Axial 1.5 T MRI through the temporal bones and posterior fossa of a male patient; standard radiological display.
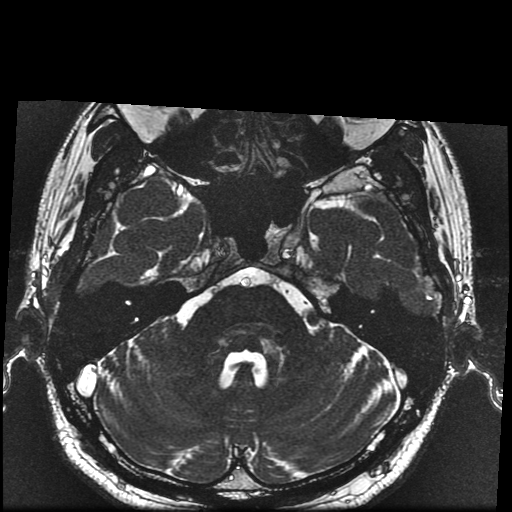
FIESTA, slice 36 of 56 (counted upward, 0.5 mm apart).
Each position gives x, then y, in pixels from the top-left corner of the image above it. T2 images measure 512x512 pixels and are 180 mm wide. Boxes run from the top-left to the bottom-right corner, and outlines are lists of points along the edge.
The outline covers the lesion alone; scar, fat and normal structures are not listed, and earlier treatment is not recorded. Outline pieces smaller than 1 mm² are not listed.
Left vestibular schwannoma: box (x1=308 y1=312 x2=318 y2=325). It measures 5 x 4.5 mm on this slice (longest diameter and the width at right angles to it).
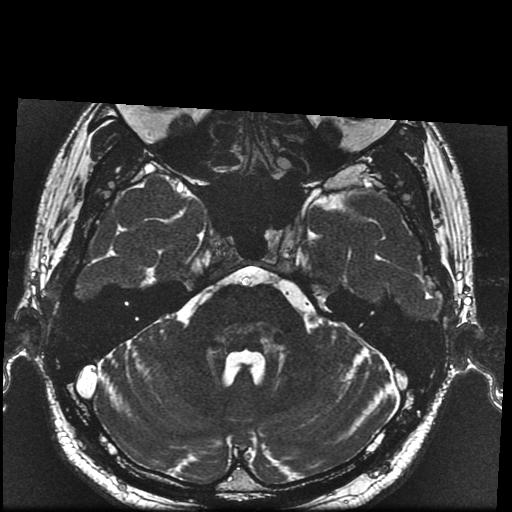
Slice 38 of 56, 1 mm higher.
The tumor on this image: box (x1=307 y1=316 x2=316 y2=322). It measures 3.7 x 2.5 mm on this slice (longest diameter and the width at right angles to it). This slice clips the upper edge of the tumor.
These levels pass through the upper part of the tumor, which is 9.5 mm tall in all.